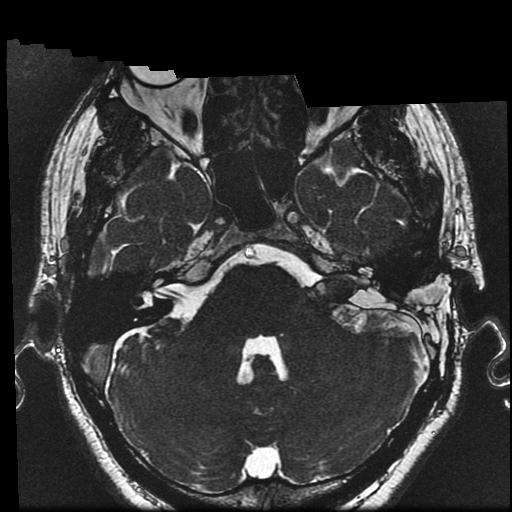
Axial 1.5 T MRI through the temporal bones and posterior fossa of a male patient; standard radiological display.
Slice 30 of 64, FIESTA (0.5 mm spacing, numbered from below).
FINDINGS:
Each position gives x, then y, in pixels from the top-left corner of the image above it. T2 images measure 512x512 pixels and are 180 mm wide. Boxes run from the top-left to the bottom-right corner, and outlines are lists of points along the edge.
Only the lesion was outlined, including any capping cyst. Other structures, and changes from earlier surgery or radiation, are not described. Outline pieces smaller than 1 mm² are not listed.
Vestibular schwannoma (acoustic neuroma) on the left, outline [358, 283], [343, 275], [327, 277], [312, 288], [305, 288], [300, 301], [301, 314], [311, 320], [327, 320], [327, 316], [333, 310], [339, 308], [357, 292]. On this slice it is 23 mm along its longest axis and 14 mm across. It is darker than the cerebrospinal fluid.
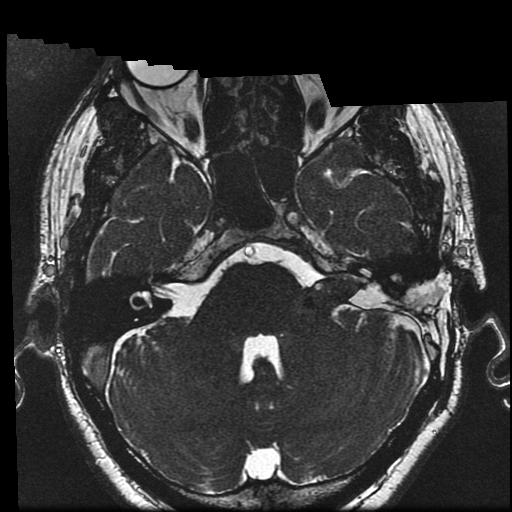
1 mm higher: slice 32/64.
Schwannoma, outline [361, 282], [347, 273], [334, 274], [320, 280], [310, 289], [302, 290], [300, 294], [300, 314], [318, 322], [325, 321], [332, 314], [334, 307], [360, 291], [362, 287]. On this slice it is 24 mm along its longest axis and 14 mm across.
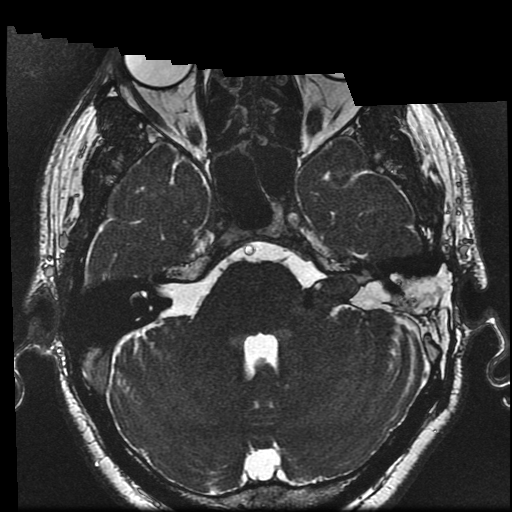
1 mm higher: slice 34/64.
Schwannoma, outline [358, 283], [353, 278], [340, 274], [333, 274], [327, 279], [316, 281], [310, 288], [305, 289], [300, 294], [298, 310], [302, 316], [309, 316], [315, 323], [320, 323], [325, 320], [333, 306], [346, 304], [351, 297], [358, 293]. On this slice it is 23 mm along its longest axis and 14 mm across. Compared with the bright fluid it appears gray.
IMPRESSION:
Left vestibular schwannoma (acoustic neuroma), 24 x 14 mm at its widest on T2, 16 mm craniocaudally; volume 2.1 cm³.